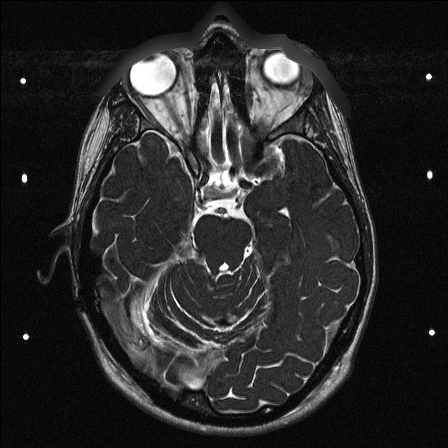
28-year-old female patient. Axial 1.5 T MRI through the skull base and posterior fossa, done to plan Gamma Knife treatment; right side of the patient on the left.
CISS image, slice 42/80 from the bottom; slice spacing 1.5 mm.
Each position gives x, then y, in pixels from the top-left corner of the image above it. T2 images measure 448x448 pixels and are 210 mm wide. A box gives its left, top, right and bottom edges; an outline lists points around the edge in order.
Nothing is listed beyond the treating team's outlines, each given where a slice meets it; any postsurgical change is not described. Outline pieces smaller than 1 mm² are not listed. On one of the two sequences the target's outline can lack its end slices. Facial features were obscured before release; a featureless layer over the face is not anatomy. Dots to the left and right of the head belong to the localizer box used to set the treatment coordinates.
On the patient's right side there is an acoustic neuroma (vestibular schwannoma): outline (190,244), (193,247), (191,256), (186,261), (182,261), (178,255), (178,248), (182,244), (186,243). Longest in-plane diameter 9.2 mm, perpendicular width 7.1 mm. Compared with the bright fluid it appears gray.
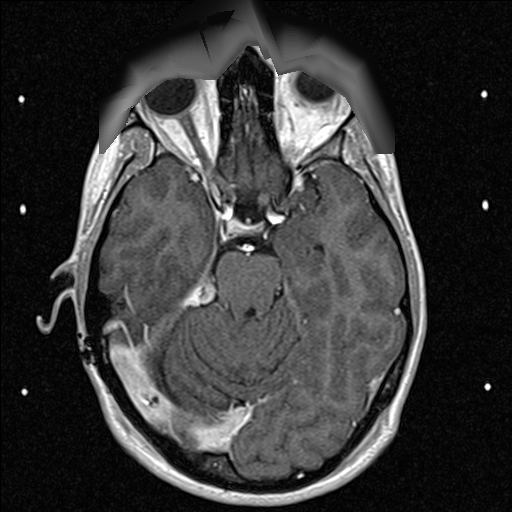
Nearly the same level, contrast-enhanced T1-weighted, slice 44/120.
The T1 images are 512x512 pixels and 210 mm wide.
Tumor: outline (200,304), (196,299), (195,294), (196,290), (201,285), (206,283), (210,284), (216,288), (215,293), (212,301), (205,306). Longest in-plane diameter 9.4 mm, perpendicular width 8.1 mm. The enhancement is patchy, and part of the lesion stays darker.
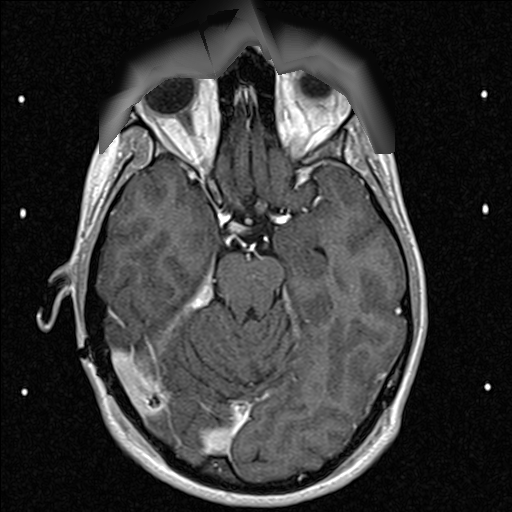
Next slice up, contrast-enhanced T1-weighted (45 of 120).
Tumor: outline (212,285), (214,291), (209,305), (208,306), (203,306), (200,303), (201,290). Longest in-plane diameter 9.6 mm, perpendicular width 5.4 mm. It enhances and is brighter than brain. This is the highest slice with a tumor outline.
These levels pass through the upper part of a right acoustic neuroma (vestibular schwannoma) that spans 27 mm from bottom to top.